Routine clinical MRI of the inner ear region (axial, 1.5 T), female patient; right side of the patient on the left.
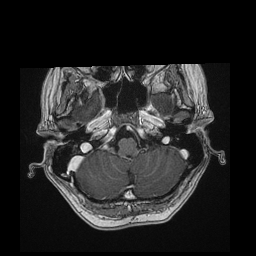
Slice 28 of 116, post-gadolinium T1-weighted (1.5 mm spacing, numbered from below).
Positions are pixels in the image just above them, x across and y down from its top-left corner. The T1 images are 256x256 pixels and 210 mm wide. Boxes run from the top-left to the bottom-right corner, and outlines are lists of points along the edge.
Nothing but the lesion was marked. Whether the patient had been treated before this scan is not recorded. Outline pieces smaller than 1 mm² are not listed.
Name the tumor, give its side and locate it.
Vestibular schwannoma on the right, box left=102, top=144, right=108, bottom=149. Longest in-plane diameter 6.3 mm, perpendicular width 4.6 mm. It enhances and is brighter than brain. The tumor's outline begins on this slice and continues upward.
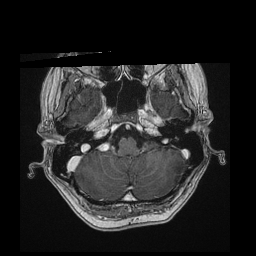
Slice 29 of 116, 1.5 mm higher.
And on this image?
Schwannoma, box left=97, top=142, right=110, bottom=152. Longest in-plane diameter 12 mm, perpendicular width 8 mm.
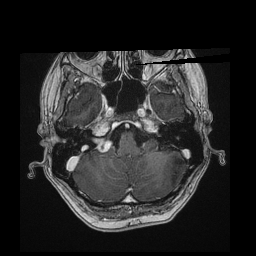
Slice 30 of 116, 1.5 mm higher.
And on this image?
Schwannoma, box left=92, top=137, right=113, bottom=154. Longest in-plane diameter 17 mm, perpendicular width 14 mm. It enhances unevenly, with darker areas inside.
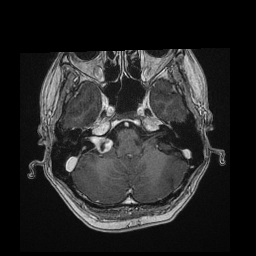
Slice 31 of 116, 1.5 mm higher.
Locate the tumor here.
Schwannoma, box left=85, top=136, right=114, bottom=154. Longest in-plane diameter 24 mm, perpendicular width 15 mm. The enhancement is patchy, and part of the lesion stays darker.
The tumor is at its widest on slice 31: 24 x 15 mm. Over all slices it is 18 mm tall, with a volume of 2.7 cm³.